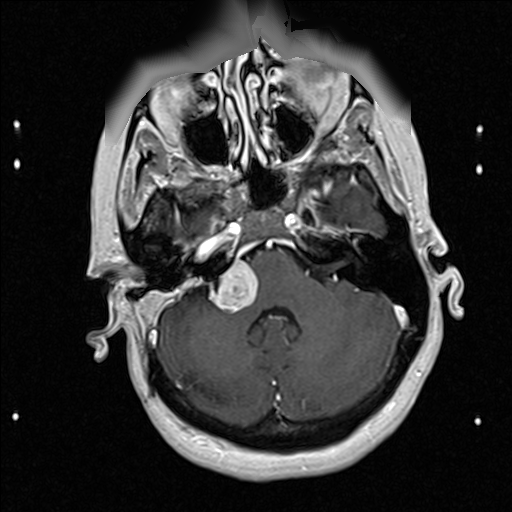
MRI through the posterior fossa, axial plane, 1.5 T. 54-year-old woman; planning study for stereotactic radiosurgery. Anterior is up and the patient's left is on the viewer's right.
Slice 34 of 120, T1-weighted with contrast (1.5 mm spacing, numbered from below).
Findings:
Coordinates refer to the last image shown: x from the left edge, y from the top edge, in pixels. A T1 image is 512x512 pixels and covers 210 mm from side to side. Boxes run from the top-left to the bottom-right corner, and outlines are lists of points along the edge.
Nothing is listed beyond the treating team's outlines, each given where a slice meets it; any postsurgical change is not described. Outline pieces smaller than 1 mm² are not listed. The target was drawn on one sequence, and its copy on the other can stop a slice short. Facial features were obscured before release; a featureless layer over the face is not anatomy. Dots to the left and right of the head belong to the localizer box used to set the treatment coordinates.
Acoustic neuroma (vestibular schwannoma) on the right, outline [227, 312], [212, 301], [210, 294], [210, 283], [216, 293], [218, 293], [221, 276], [231, 267], [235, 260], [240, 260], [248, 265], [258, 281], [256, 296], [249, 306], [233, 313]. On this slice it is 22 mm along its longest axis and 19 mm across. The lesion enhances.
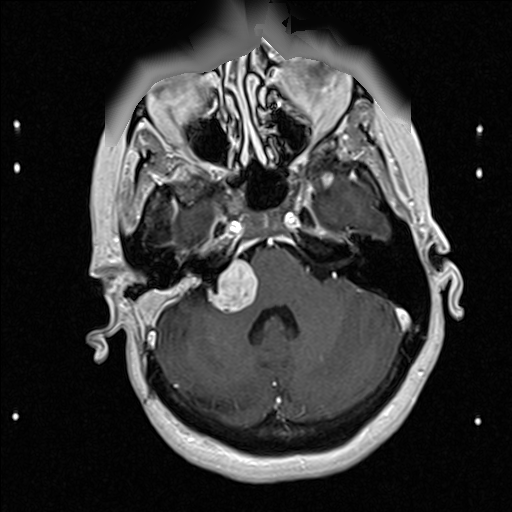
Next slice up, T1-weighted with contrast (35 of 120).
The tumor on this image: outline [223, 311], [211, 302], [209, 290], [211, 290], [214, 294], [217, 294], [220, 275], [233, 260], [245, 261], [252, 268], [258, 280], [254, 300], [251, 304], [239, 311]. On this slice it is 22 mm along its longest axis and 19 mm across. It enhances strongly and fairly evenly.
Summary:
These levels pass through the middle part of the tumor, which is 22 mm tall in all.